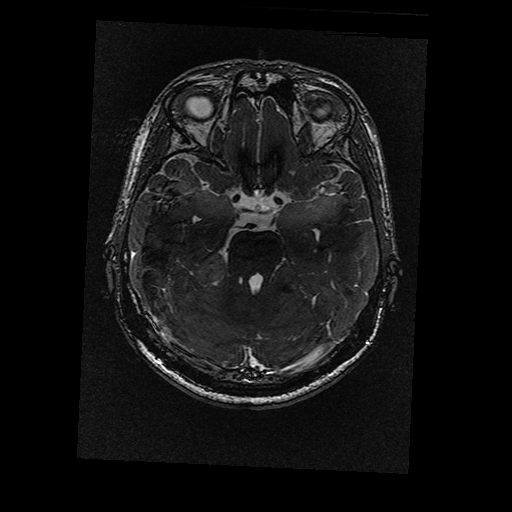
Axial 1.5 T MRI through the temporal bones and posterior fossa of a man; standard radiological display.
High-resolution T2-weighted (FIESTA), slice 121 of 144 (counted upward, 0.4 mm apart).
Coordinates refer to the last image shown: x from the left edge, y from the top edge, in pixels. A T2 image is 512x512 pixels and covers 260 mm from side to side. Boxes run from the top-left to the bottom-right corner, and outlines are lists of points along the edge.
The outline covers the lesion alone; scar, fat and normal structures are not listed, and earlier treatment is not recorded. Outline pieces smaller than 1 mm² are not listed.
Right vestibular schwannoma (acoustic neuroma): outline (221 254), (214 253), (200 264), (195 273), (195 280), (198 284), (202 286), (211 286), (223 280), (226 265), (224 262), (224 258). Longest in-plane diameter 19 mm, perpendicular width 14 mm. Its signal is lower than that of CSF on this sequence.
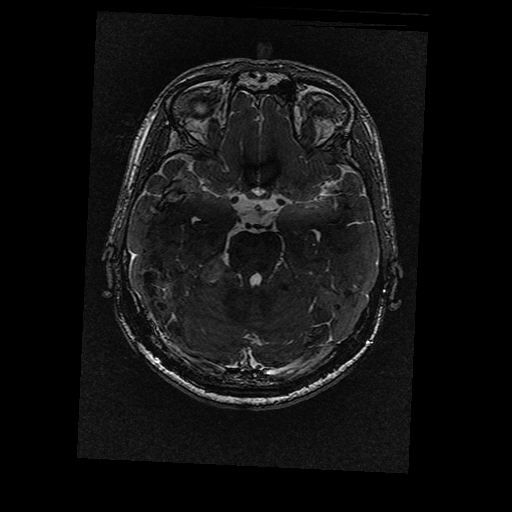
Slice 124 of 144, 1.2 mm higher.
Tumor: outline (225 261), (221 257), (217 257), (217 258), (211 260), (210 262), (206 263), (204 265), (204 268), (202 270), (202 274), (207 278), (213 278), (213 279), (218 276), (221 276), (221 274), (225 271), (225 267), (226 267). Longest in-plane diameter 13 mm, perpendicular width 9.5 mm. Its signal is lower than that of CSF on this sequence.
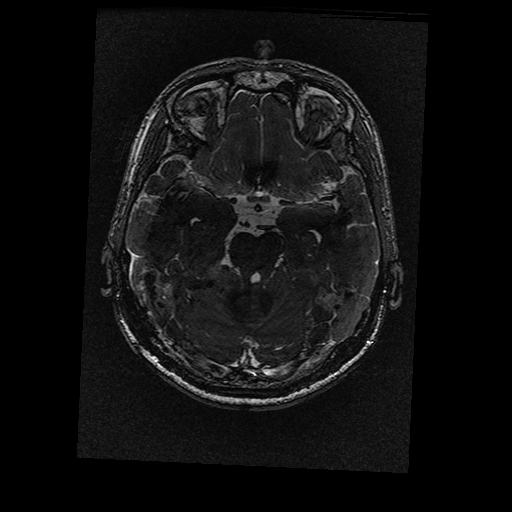
Slice 127 of 144, 1.2 mm higher.
Tumor: outline (221 262), (214 263), (214 267), (212 269), (208 269), (207 272), (210 276), (210 281), (215 281), (216 279), (218 279), (219 275), (222 273), (223 264). Longest in-plane diameter 11 mm, perpendicular width 7.1 mm. Compared with the bright fluid it appears gray.
These levels pass through the upper part of a right vestibular schwannoma (acoustic neuroma) that spans 24 mm from bottom to top.